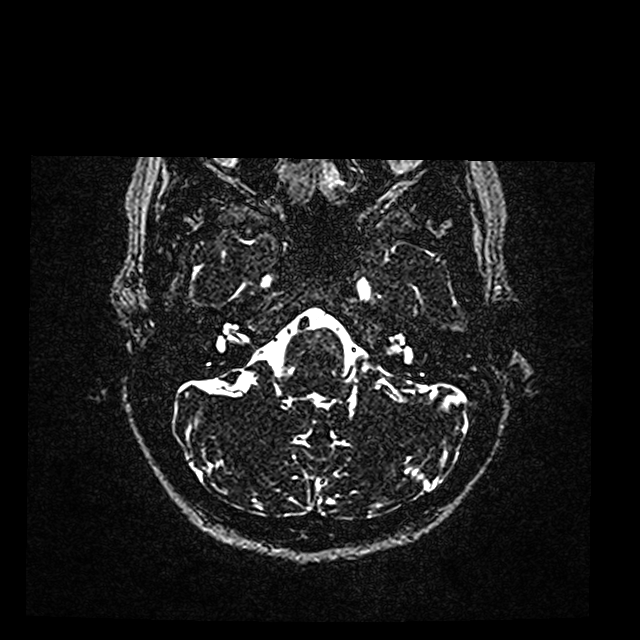
Routine MRI of the internal auditory meatuses and cerebellopontine angles, axial plane, 1.5 T, woman. The patient's left is on the viewer's right.
High-resolution T2-weighted (SPACE), slice 36 of 72 (counted upward, 0.6 mm apart).
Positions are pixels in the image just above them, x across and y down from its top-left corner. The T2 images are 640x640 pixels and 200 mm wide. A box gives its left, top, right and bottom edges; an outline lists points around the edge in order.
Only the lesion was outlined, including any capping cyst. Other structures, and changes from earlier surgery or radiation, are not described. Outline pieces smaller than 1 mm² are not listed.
Left acoustic neuroma (vestibular schwannoma): box {"left": 369, "top": 349, "right": 386, "bottom": 365}. On this slice it is 6.8 mm along its longest axis and 5 mm across.
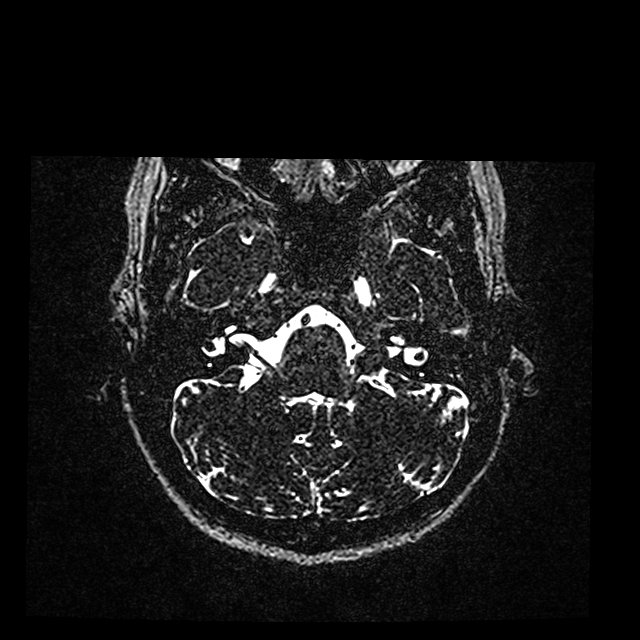
Slice 38 of 72, 1.2 mm higher.
Tumor: outline [386,347], [367,347], [364,352], [358,354], [353,359], [353,365], [355,370], [359,372], [362,376], [376,376], [379,370], [389,361], [390,353]. On this slice it is 12 mm along its longest axis and 9.4 mm across. It is darker than the cerebrospinal fluid.
These levels pass through the lower part of the tumor, which is 9 mm tall in all.